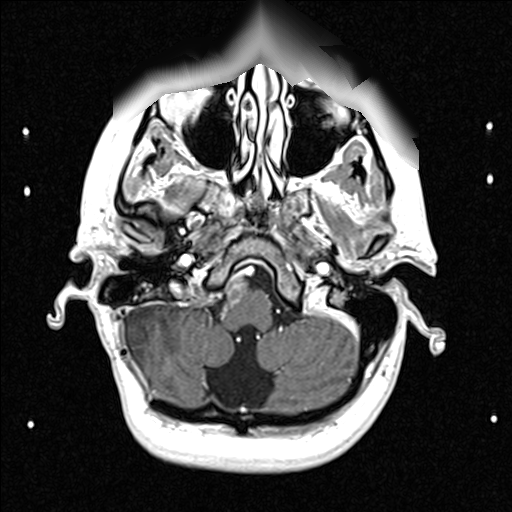
Axial MRI of the head at 1.5 T in a 42-year-old female patient, acquired for Gamma Knife radiosurgery planning. The patient's right is on the left of the image.
Slice 32 of 120, T1-weighted with contrast (1.5 mm spacing, numbered from below).
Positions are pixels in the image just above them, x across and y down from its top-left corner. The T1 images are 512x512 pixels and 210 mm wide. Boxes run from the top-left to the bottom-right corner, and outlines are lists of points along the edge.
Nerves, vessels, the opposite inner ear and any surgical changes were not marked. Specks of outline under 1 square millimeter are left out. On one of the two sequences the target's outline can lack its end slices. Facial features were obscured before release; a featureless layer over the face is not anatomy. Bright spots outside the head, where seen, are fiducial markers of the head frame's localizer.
On the patient's right side there is a vestibular schwannoma (acoustic neuroma): 2 parts, outline [241,276], [248,282], [246,289], [237,302], [232,305], [229,305], [226,300], [229,284], [237,277]; outline [193,281], [202,287], [205,296], [204,299], [199,300], [194,296], [191,290], [191,283]. It is bright after contrast. This is the lowest slice with a tumor outline.
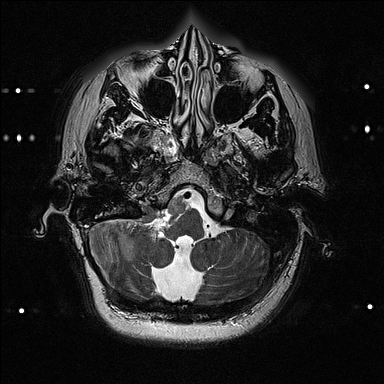
Slice 16 of 40, thin-slice T2-weighted TSE (1.5 mm spacing, numbered from below).
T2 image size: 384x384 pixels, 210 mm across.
The tumor on this image: outline [180,197], [183,208], [174,222], [167,222], [164,217], [150,222], [142,221], [142,218], [144,211], [141,201], [155,208], [161,209], [167,207], [169,201], [174,197]. Longest in-plane diameter 24 mm, perpendicular width 20 mm.
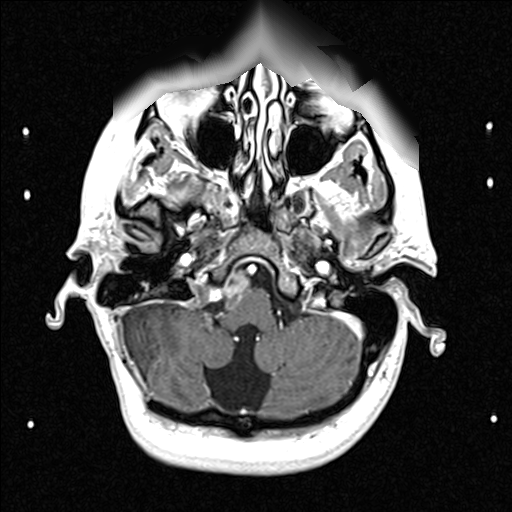
Nearly the same level, T1-weighted with contrast, slice 33/120.
The tumor on this image: outline [246,272], [250,288], [235,308], [225,307], [221,300], [209,304], [201,309], [191,307], [190,303], [194,297], [194,293], [188,283], [188,278], [192,279], [208,288], [217,289], [226,287], [230,278], [237,271], [245,270]. Longest in-plane diameter 27 mm, perpendicular width 20 mm. The enhancement is patchy, and part of the lesion stays darker.
These levels pass through the lower part of the tumor, which is 26 mm tall in all.